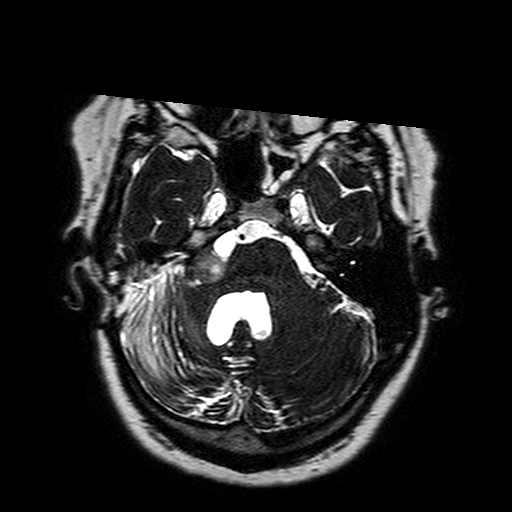
Axial MRI of the internal auditory canals at 1.5 T in a female patient, from routine clinical care. The patient's right is on the left of the image.
Slice 44 of 72, high-resolution T2-weighted (DRIVE) (0.6 mm spacing, numbered from below).
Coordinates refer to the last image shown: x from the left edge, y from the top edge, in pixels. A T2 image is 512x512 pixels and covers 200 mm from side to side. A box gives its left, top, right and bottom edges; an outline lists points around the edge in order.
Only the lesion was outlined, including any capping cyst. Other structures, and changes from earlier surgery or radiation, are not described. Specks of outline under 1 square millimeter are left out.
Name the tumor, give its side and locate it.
There is a right-sided vestibular schwannoma, box {"left": 185, "top": 248, "right": 225, "bottom": 284}. It measures 18 x 14 mm on this slice (longest diameter and the width at right angles to it). It is darker than the cerebrospinal fluid.
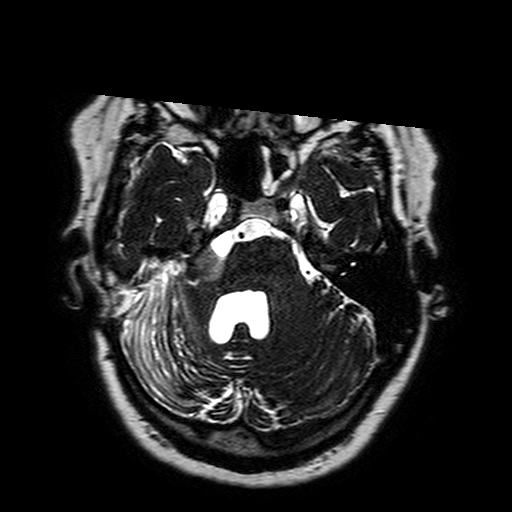
Slice 46 of 72, 1.2 mm higher.
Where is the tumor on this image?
Schwannoma, box {"left": 186, "top": 249, "right": 223, "bottom": 282}. It measures 16 x 15 mm on this slice (longest diameter and the width at right angles to it).
These levels pass through the upper part of the tumor, which is 20 mm tall in all.